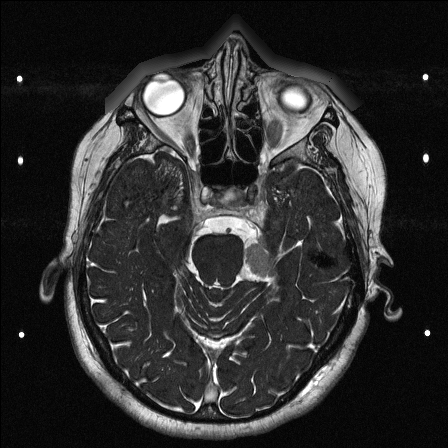
Stereotactic planning MRI (1.5 T), axial, 75-year-old female patient. Standard radiological display.
Slice 39 of 80, thin-slice T2-weighted CISS (1.5 mm spacing, numbered from below).
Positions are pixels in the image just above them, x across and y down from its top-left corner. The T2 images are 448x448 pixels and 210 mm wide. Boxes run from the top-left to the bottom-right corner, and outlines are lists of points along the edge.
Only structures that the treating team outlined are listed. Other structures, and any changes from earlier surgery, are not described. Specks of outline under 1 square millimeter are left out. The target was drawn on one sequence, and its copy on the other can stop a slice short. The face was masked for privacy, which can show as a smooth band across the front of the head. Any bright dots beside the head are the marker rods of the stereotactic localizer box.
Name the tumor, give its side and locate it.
On the patient's left side there is a vestibular schwannoma (acoustic neuroma): outline [263,279], [254,277], [244,264], [244,252], [247,241], [255,242], [258,239], [261,238], [267,242], [270,257], [271,266], [268,275]. It measures 19 x 14 mm on this slice (longest diameter and the width at right angles to it). It is darker than the cerebrospinal fluid.
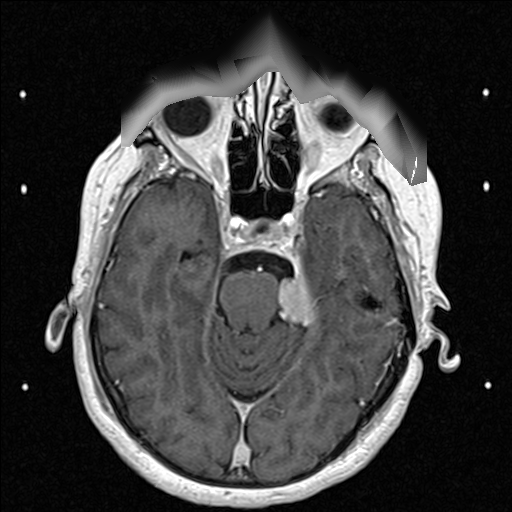
Nearly the same level, T1-weighted with contrast, slice 48/120.
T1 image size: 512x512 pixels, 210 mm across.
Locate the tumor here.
Tumor: outline [284,280], [291,282], [296,277], [299,277], [301,277], [303,280], [308,306], [306,313], [300,322], [292,321], [279,303], [280,288]. It measures 18 x 13 mm on this slice (longest diameter and the width at right angles to it). Enhancement is strong and mostly uniform.
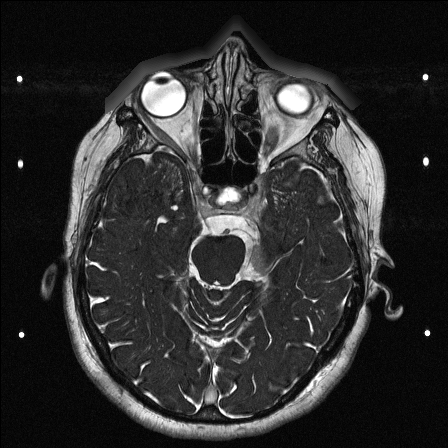
Next slice up, thin-slice T2-weighted CISS (40 of 80).
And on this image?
Tumor: outline [257,243], [262,244], [265,249], [264,269], [260,273], [256,273], [253,270], [250,260], [249,261], [249,252], [251,246], [252,244], [253,245]. It measures 14 x 7.7 mm on this slice (longest diameter and the width at right angles to it).
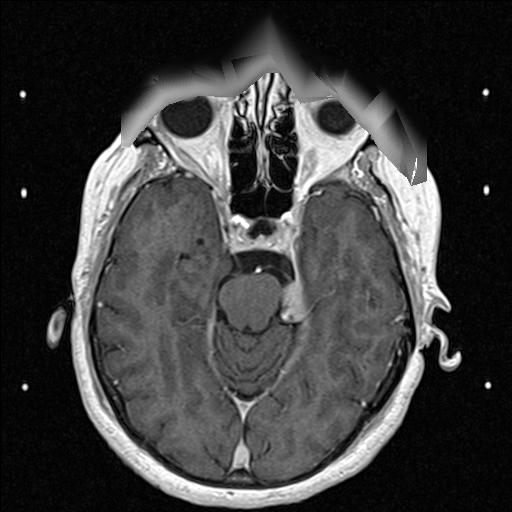
Nearly the same level, T1-weighted with contrast, slice 49/120.
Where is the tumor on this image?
Tumor: outline [297,315], [293,314], [290,312], [287,304], [288,303], [287,303], [287,291], [289,286], [294,283], [298,284], [302,289], [300,312]. It measures 13 x 6.6 mm on this slice (longest diameter and the width at right angles to it). It enhances and is brighter than brain. This is the highest slice with a tumor outline.
These levels pass through the upper part of the tumor, which is 24 mm tall in all.